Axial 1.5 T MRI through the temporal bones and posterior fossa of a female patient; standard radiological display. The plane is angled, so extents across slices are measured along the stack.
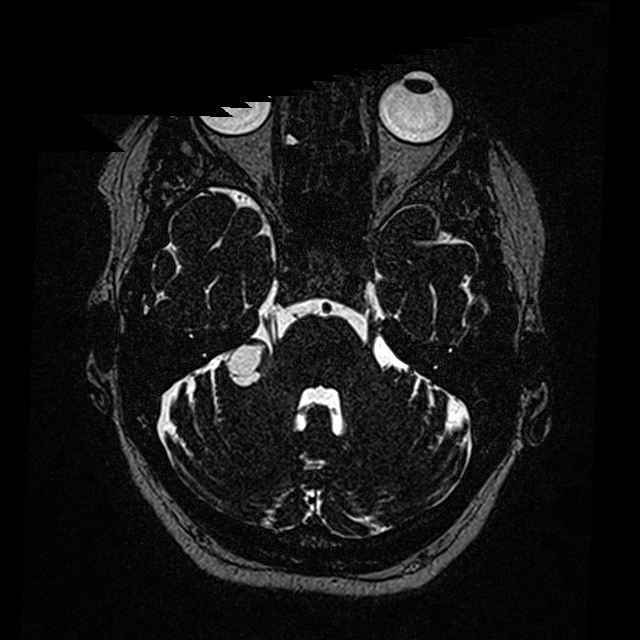
Slice 40 of 72, high-resolution T2-weighted (SPACE) (0.6 mm spacing, numbered from below).
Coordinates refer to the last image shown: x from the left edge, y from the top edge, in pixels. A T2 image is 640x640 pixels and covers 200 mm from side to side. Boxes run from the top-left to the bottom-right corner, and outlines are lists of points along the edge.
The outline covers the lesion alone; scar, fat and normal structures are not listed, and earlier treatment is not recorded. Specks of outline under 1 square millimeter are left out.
There is a right-sided vestibular schwannoma, box (x1=228 y1=339 x2=273 y2=387). Longest in-plane diameter 16 mm, perpendicular width 14 mm.
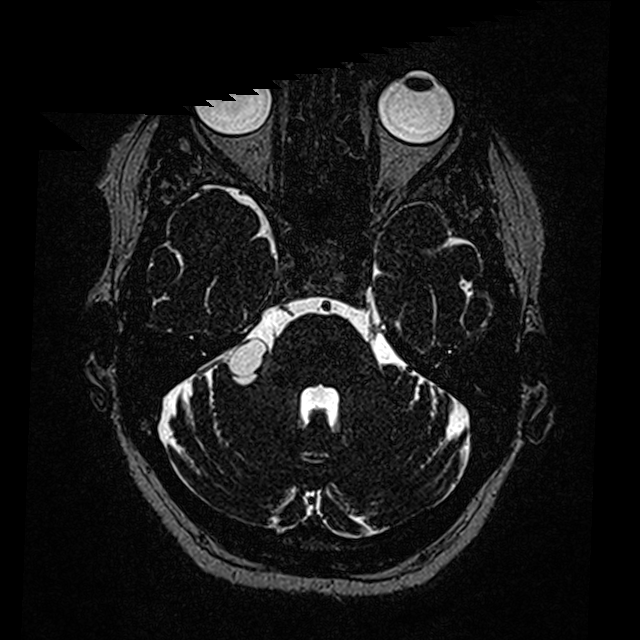
Slice 42 of 72.
The tumor on this image: box (x1=228 y1=337 x2=269 y2=388). Longest in-plane diameter 17 mm, perpendicular width 11 mm.
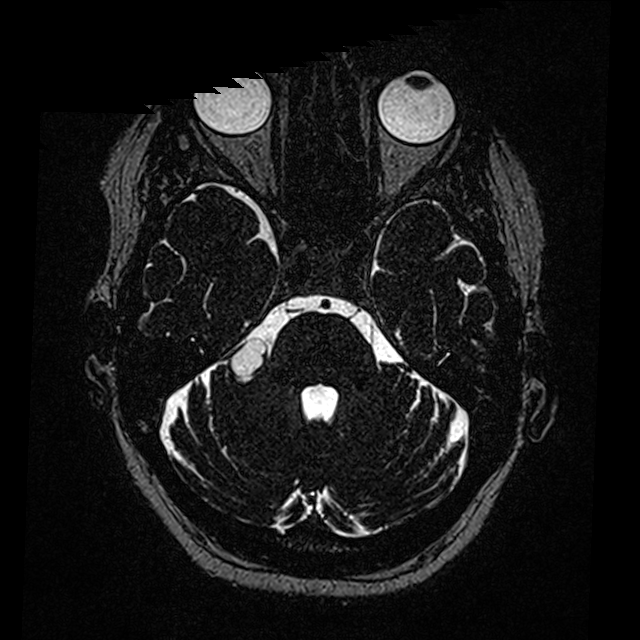
Slice 44 of 72.
The tumor on this image: box (x1=228 y1=338 x2=267 y2=382). Longest in-plane diameter 15 mm, perpendicular width 11 mm.
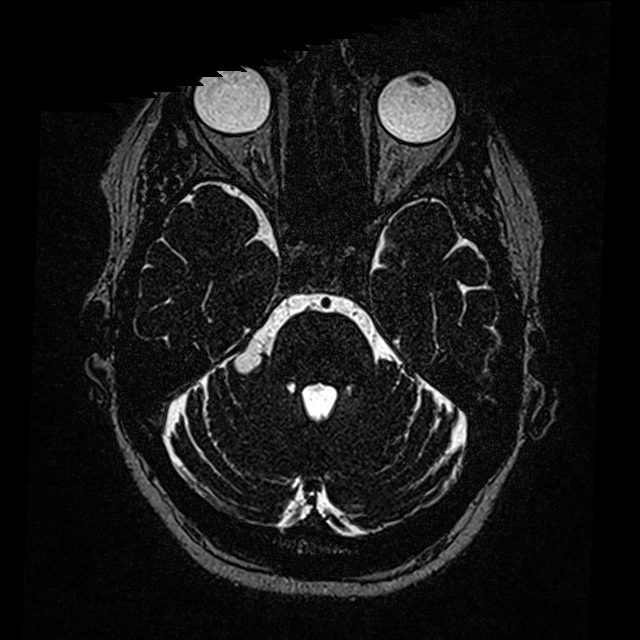
Slice 46 of 72.
The tumor on this image: box (x1=233 y1=340 x2=266 y2=375). Longest in-plane diameter 12 mm, perpendicular width 9.6 mm.
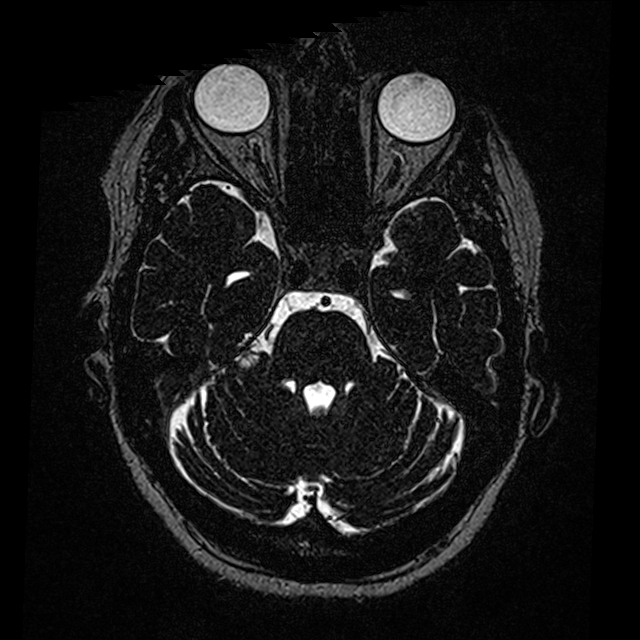
Slice 48 of 72.
The tumor on this image: box (x1=238 y1=352 x2=260 y2=370). Longest in-plane diameter 7.5 mm, perpendicular width 5.7 mm. Compared with the bright fluid it appears gray. This is the highest slice with a tumor outline.
These levels pass through the upper part of the tumor, which is 17 mm tall in all.